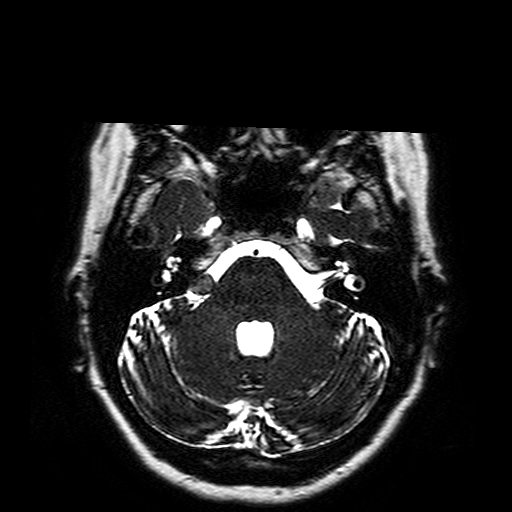
Routine MRI of the internal auditory meatuses and cerebellopontine angles, axial plane, 1.5 T, female patient. The patient's left is on the viewer's right.
T2-weighted 3D DRIVE, slice 30 of 72 (counted upward, 0.6 mm apart).
FINDINGS:
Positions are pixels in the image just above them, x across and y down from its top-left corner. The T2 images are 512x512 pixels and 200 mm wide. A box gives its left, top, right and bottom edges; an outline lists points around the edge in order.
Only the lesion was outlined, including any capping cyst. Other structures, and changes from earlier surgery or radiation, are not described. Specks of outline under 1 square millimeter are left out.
On the patient's right side there is an acoustic neuroma (vestibular schwannoma): outline (210 274), (201 275), (198 279), (196 279), (192 283), (190 289), (193 294), (198 295), (198 296), (206 296), (208 293), (213 291), (213 289), (215 288), (215 281). On this slice it is 10 mm along its longest axis and 7.8 mm across. It is darker than the cerebrospinal fluid.
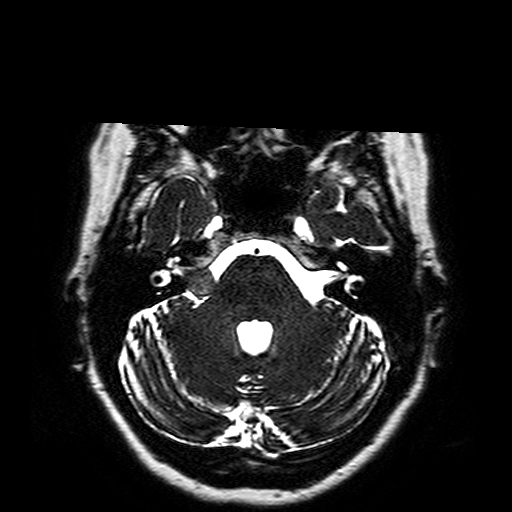
1.2 mm higher: slice 32/72.
The tumor on this image: outline (208 268), (205 268), (203 270), (193 270), (193 269), (183 270), (185 285), (196 296), (207 296), (217 290), (217 284), (215 283), (215 279). On this slice it is 15 mm along its longest axis and 12 mm across. Compared with the bright fluid it appears gray.
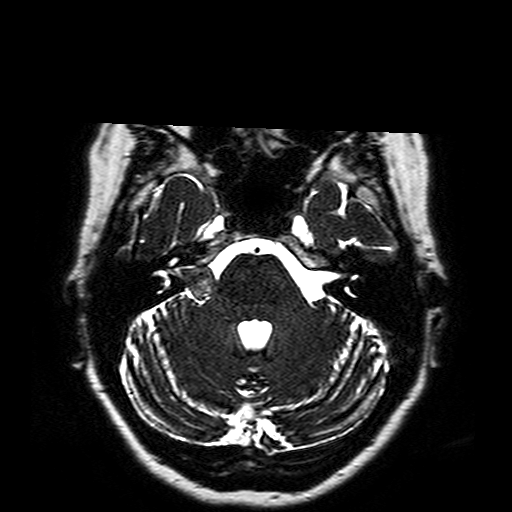
1.2 mm higher: slice 34/72.
The tumor on this image: outline (181 268), (180 269), (181 275), (190 286), (193 296), (197 300), (203 300), (205 297), (212 295), (216 291), (217 287), (215 284), (214 275), (210 268), (208 267). On this slice it is 16 mm along its longest axis and 13 mm across.
Summary:
These levels pass through the middle part of the tumor, which is 11 mm tall in all.